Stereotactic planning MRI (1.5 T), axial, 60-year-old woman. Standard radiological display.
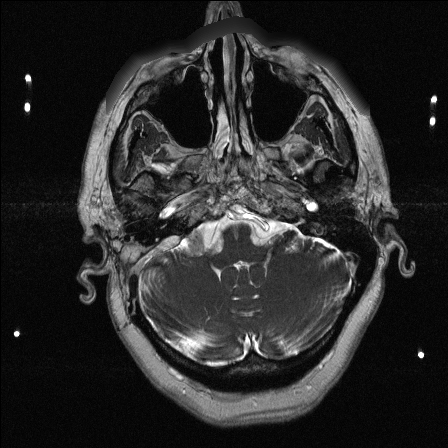
Slice 18 of 80, heavily T2-weighted 3D CISS (1.5 mm spacing, numbered from below).
Findings:
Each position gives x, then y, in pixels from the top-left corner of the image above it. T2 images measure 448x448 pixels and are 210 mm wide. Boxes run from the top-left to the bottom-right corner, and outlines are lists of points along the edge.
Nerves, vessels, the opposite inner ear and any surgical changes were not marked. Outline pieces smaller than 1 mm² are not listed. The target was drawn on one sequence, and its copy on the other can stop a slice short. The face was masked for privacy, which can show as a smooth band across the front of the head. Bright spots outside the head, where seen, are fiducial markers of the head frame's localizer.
Vestibular schwannoma on the right, outline [197, 229], [201, 231], [203, 235], [204, 251], [202, 253], [197, 254], [190, 254], [186, 251], [187, 241], [194, 230]. On this slice it is 12 mm along its longest axis and 8.8 mm across. Compared with the bright fluid it appears gray.
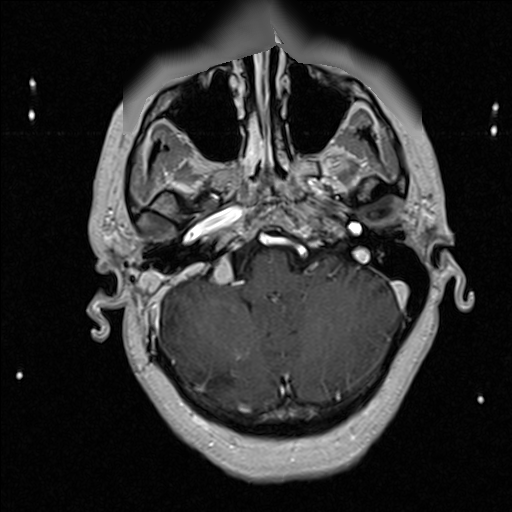
The matching post-gadolinium T1-weighted slice (29 of 120).
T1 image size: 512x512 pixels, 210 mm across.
The tumor on this image: outline [225, 256], [227, 258], [231, 267], [233, 274], [232, 280], [225, 284], [218, 284], [215, 280], [213, 277], [214, 272], [216, 267], [219, 264], [222, 257]. On this slice it is 12 mm along its longest axis and 8.1 mm across. It enhances strongly and fairly evenly.
Impression:
This level passes through the lower part of a right vestibular schwannoma that spans 20 mm from bottom to top.